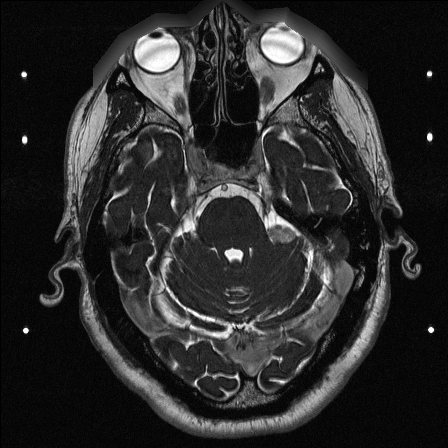
Stereotactic planning MRI (1.5 T), axial, 68-year-old female patient. Standard radiological display.
CISS image, slice 35/80 from the bottom; slice spacing 1.5 mm.
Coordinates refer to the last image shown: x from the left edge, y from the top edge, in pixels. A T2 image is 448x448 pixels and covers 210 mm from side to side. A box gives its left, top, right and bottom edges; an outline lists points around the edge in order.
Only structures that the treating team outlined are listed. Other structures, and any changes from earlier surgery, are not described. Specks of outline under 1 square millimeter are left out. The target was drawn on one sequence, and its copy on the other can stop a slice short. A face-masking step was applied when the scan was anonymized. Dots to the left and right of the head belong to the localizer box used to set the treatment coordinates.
Acoustic neuroma (vestibular schwannoma) on the left, outline [296, 233], [295, 237], [287, 243], [281, 243], [273, 241], [268, 236], [268, 233], [271, 227], [279, 225], [289, 227], [293, 230]. Longest in-plane diameter 13 mm, perpendicular width 8.8 mm. It is darker than the cerebrospinal fluid.
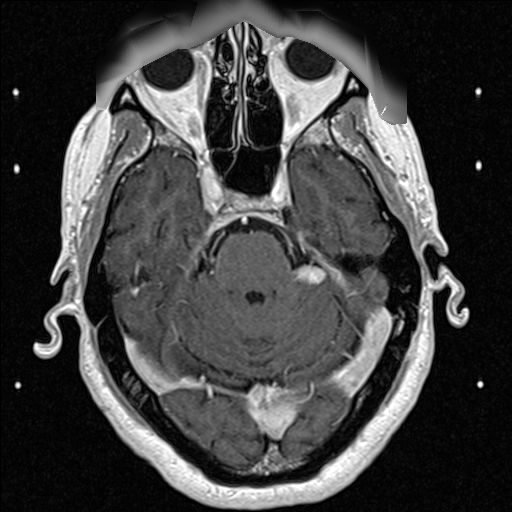
Nearly the same level, T1-weighted with contrast, slice 45/120.
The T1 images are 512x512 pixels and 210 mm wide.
Tumor: outline [296, 274], [297, 270], [304, 265], [310, 265], [322, 269], [326, 272], [325, 278], [318, 284], [309, 284], [299, 280]. Longest in-plane diameter 12 mm, perpendicular width 8.1 mm. The lesion enhances fairly homogeneously.
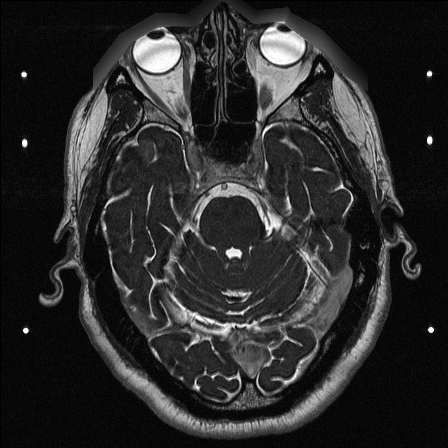
CISS, one slice higher (36/80).
Tumor: outline [293, 236], [289, 240], [284, 240], [279, 237], [278, 233], [282, 228], [286, 228], [289, 228], [293, 232]. Longest in-plane diameter 7.6 mm, perpendicular width 6.1 mm. Compared with the bright fluid it appears gray.
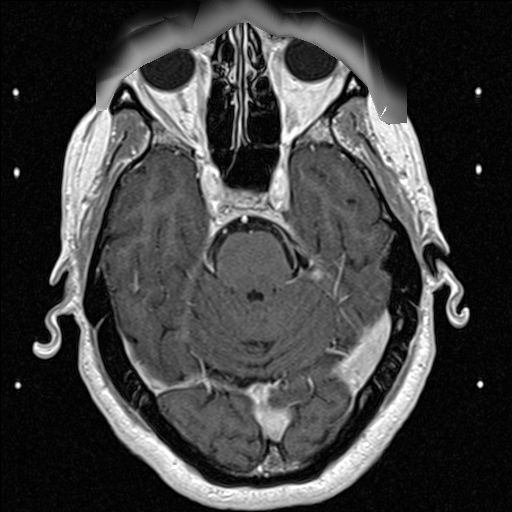
Nearly the same level, T1-weighted with contrast, slice 46/120.
Tumor: box left=311, top=269, right=322, bottom=280. Longest in-plane diameter 4.8 mm, perpendicular width 4.5 mm. It enhances and is brighter than brain. The tumor's outline ends on this slice.
These levels pass through the upper part of the tumor, which is 18 mm tall in all.